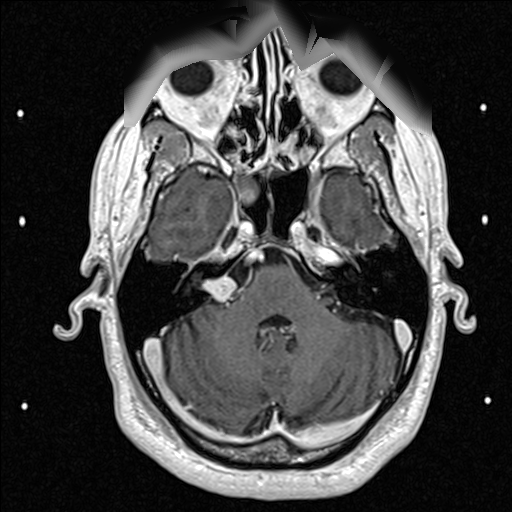
51-year-old male patient. Axial 1.5 T MRI through the skull base and posterior fossa, done to plan Gamma Knife treatment; right side of the patient on the left.
Slice 41 of 120, post-gadolinium T1-weighted (1.5 mm spacing, numbered from below).
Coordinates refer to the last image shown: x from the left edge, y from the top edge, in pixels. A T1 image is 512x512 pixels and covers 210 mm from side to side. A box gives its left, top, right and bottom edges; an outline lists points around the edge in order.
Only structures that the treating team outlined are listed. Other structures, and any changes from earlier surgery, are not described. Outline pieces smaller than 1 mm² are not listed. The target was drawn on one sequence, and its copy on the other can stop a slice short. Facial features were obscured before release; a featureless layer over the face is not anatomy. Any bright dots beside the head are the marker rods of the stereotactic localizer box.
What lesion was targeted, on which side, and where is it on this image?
Right vestibular schwannoma: outline (206, 280), (216, 279), (223, 276), (228, 276), (235, 282), (237, 286), (236, 288), (226, 302), (220, 302), (216, 300), (211, 294), (203, 288), (203, 284). On this slice it is 14 mm along its longest axis and 11 mm across. The lesion enhances fairly homogeneously.
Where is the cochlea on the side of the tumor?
Cochlea on the right, box [191, 272, 203, 281].
The tumor is at its widest on T1 slice 41: 14 x 11 mm. Over all slices it is 9 mm tall, with a volume of 0.58 cm³.
The shortest distance from the tumor to the cochlea, over all slices, is 2 mm.